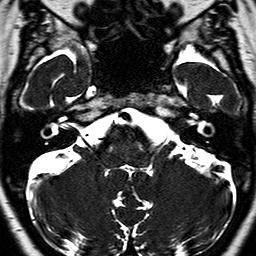
Routine clinical MRI of the inner ear region (axial, 1.5 T), female patient; right side of the patient on the left.
Slice 21 of 50, T2-weighted 3D DRIVE (0.7 mm spacing, numbered from below).
Findings:
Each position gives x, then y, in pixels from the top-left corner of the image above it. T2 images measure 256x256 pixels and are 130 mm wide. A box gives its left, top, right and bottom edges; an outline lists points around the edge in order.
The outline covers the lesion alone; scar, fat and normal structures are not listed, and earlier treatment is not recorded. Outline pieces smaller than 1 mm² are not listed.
There is a left-sided vestibular schwannoma (acoustic neuroma), outline (x=184, y=118), (x=180, y=119), (x=176, y=124), (x=174, y=124), (x=174, y=131), (x=177, y=134), (x=182, y=133), (x=184, y=130), (x=186, y=130), (x=189, y=127), (x=189, y=123). Longest in-plane diameter 8.8 mm, perpendicular width 7.5 mm. It is darker than the cerebrospinal fluid.
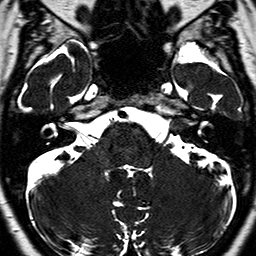
1.4 mm higher: slice 23/50.
Schwannoma, outline (x=169, y=131), (x=172, y=135), (x=176, y=135), (x=176, y=134), (x=182, y=132), (x=183, y=130), (x=187, y=129), (x=189, y=127), (x=189, y=124), (x=183, y=122), (x=181, y=119), (x=174, y=119), (x=169, y=124). Longest in-plane diameter 11 mm, perpendicular width 7.9 mm.
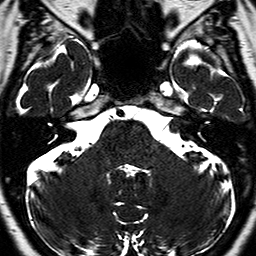
1.4 mm higher: slice 25/50.
Schwannoma, outline (x=173, y=118), (x=171, y=120), (x=171, y=122), (x=169, y=123), (x=169, y=130), (x=171, y=133), (x=176, y=133), (x=178, y=131), (x=178, y=128), (x=183, y=125), (x=183, y=122), (x=181, y=119), (x=174, y=119). Longest in-plane diameter 8.6 mm, perpendicular width 6.3 mm. It is darker than the cerebrospinal fluid.
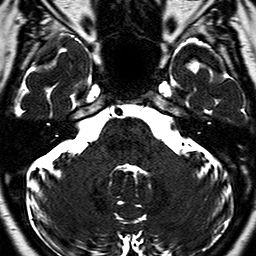
1.4 mm higher: slice 27/50.
Schwannoma, box x1=171, y1=121, x2=179, y2=130. Longest in-plane diameter 5.7 mm, perpendicular width 4.1 mm.
Impression:
Largest axial size 11 x 7.9 mm, craniocaudal extent 6.3 mm, volume 0.22 cm³ (from the T2 outlines on all slices).